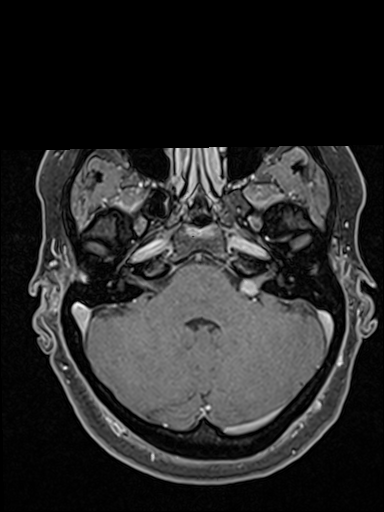
Axial MRI of the internal auditory canals at 1.5 T in a woman, from routine clinical care. The patient's right is on the left of the image.
Slice 16 of 36, post-gadolinium T1-weighted (0.9 mm spacing, numbered from below).
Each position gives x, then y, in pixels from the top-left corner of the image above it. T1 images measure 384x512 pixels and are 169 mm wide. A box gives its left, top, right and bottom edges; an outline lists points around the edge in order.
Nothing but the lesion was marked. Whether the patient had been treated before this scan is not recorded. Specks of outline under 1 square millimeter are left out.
On the patient's left side there is a vestibular schwannoma: outline (267 276), (260 275), (254 278), (248 278), (243 280), (242 285), (240 285), (240 290), (243 293), (247 293), (249 296), (258 295), (258 288), (259 286), (261 286), (267 281). It measures 13 x 8.8 mm on this slice (longest diameter and the width at right angles to it). It enhances and is brighter than brain.
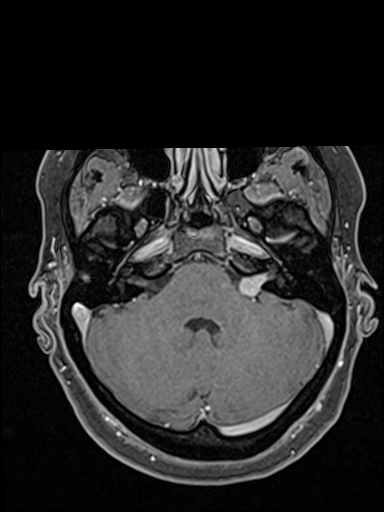
Slice 17 of 36, 0.9 mm higher.
Tumor: outline (268 274), (260 273), (254 276), (247 276), (241 279), (240 284), (238 285), (238 290), (240 291), (240 294), (245 295), (246 297), (258 296), (258 294), (260 294), (263 284), (267 280), (269 280). It measures 15 x 10 mm on this slice (longest diameter and the width at right angles to it). It enhances strongly and fairly evenly.
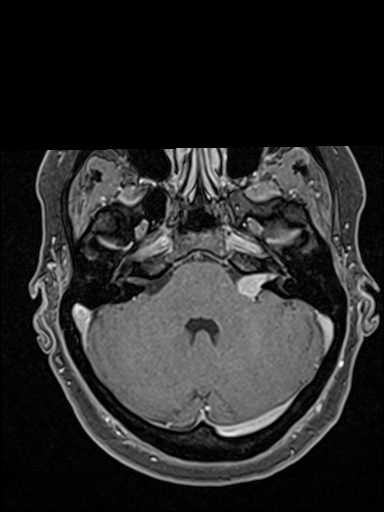
Slice 18 of 36, 0.9 mm higher.
Tumor: outline (269 275), (257 274), (257 275), (245 276), (239 279), (237 283), (238 292), (246 297), (258 296), (258 294), (261 293), (261 284), (267 281). It measures 16 x 10 mm on this slice (longest diameter and the width at right angles to it).
These levels pass through the lower part of the tumor, which is 14 mm tall in all.